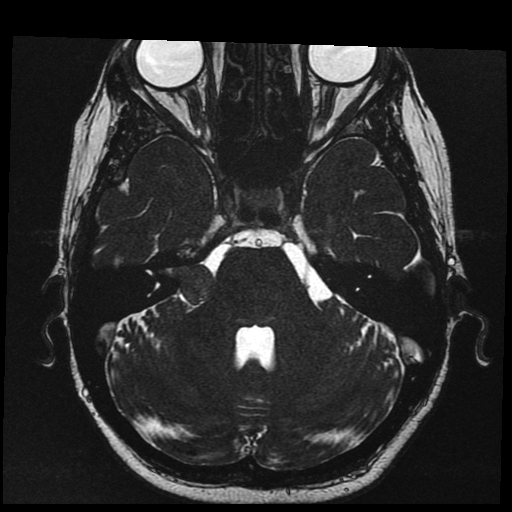
Axial MRI of the internal auditory canals at 1.5 T in a female patient, from routine clinical care. The patient's right is on the left of the image.
Slice 40 of 72, heavily T2-weighted 3D FIESTA (0.5 mm spacing, numbered from below).
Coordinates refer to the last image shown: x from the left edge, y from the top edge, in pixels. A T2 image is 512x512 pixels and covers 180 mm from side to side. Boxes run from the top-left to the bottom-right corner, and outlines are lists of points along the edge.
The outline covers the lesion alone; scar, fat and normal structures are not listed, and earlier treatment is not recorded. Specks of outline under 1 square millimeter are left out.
Right vestibular schwannoma: outline (177 267), (174 270), (174 276), (180 285), (184 297), (193 305), (204 304), (216 295), (217 283), (206 266), (196 265). On this slice it is 17 mm along its longest axis and 14 mm across. Its signal is lower than that of CSF on this sequence.
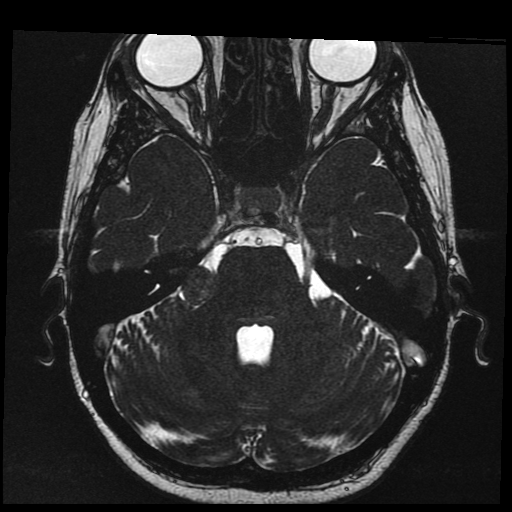
Slice 42 of 72, 1 mm higher.
Tumor: outline (170 270), (171 275), (178 275), (180 277), (180 280), (182 281), (182 293), (188 302), (193 304), (203 304), (214 298), (216 295), (217 275), (206 270), (204 267), (181 267), (176 270). On this slice it is 18 mm along its longest axis and 13 mm across. Its signal is lower than that of CSF on this sequence.
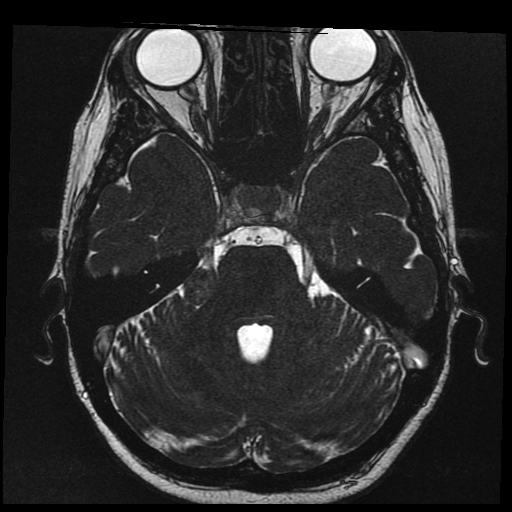
Slice 44 of 72, 1 mm higher.
Tumor: outline (198 268), (190 275), (188 280), (185 282), (184 296), (192 304), (207 304), (208 302), (212 301), (217 295), (219 282), (217 274), (214 270), (205 270). On this slice it is 14 mm along its longest axis and 12 mm across.
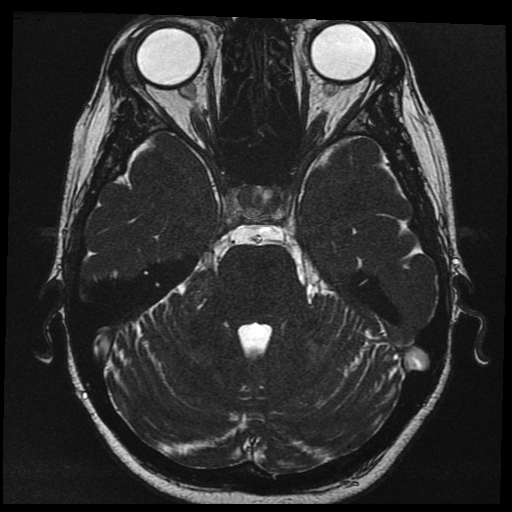
Slice 46 of 72, 1 mm higher.
Tumor: outline (213 269), (204 269), (192 278), (192 281), (190 282), (187 291), (184 293), (183 303), (186 308), (194 308), (195 306), (199 305), (203 299), (209 298), (214 294), (214 292), (216 291), (216 278). On this slice it is 17 mm along its longest axis and 9.5 mm across. It is darker than the cerebrospinal fluid.
Largest axial size 18 x 13 mm, craniocaudal extent 13 mm, volume 1.1 cm³ (from the T2 outlines on all slices).